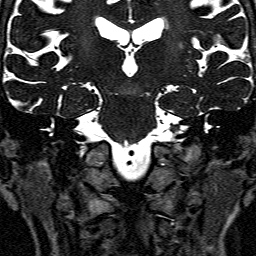
Routine MRI of the internal auditory meatuses and cerebellopontine angles, coronal plane, 1 T, female patient. The patient's left is on the viewer's right.
Slice 20 of 35, T2-weighted (0.7 mm spacing, numbered from anterior to posterior).
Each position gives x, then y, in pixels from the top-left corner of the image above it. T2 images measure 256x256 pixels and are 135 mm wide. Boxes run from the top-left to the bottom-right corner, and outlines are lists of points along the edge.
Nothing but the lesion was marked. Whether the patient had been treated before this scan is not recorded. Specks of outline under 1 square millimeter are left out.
There is a left-sided vestibular schwannoma, box {"x1": 169, "y1": 122, "x2": 180, "y2": 131}. On this slice it is 6.3 mm along its longest axis and 5.3 mm across.
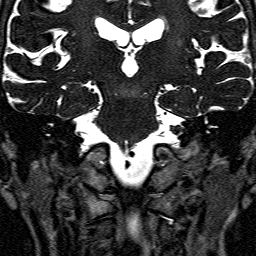
Slice 22 of 35.
Tumor: box {"x1": 170, "y1": 126, "x2": 182, "y2": 135}. On this slice it is 6.4 mm along its longest axis and 5 mm across.
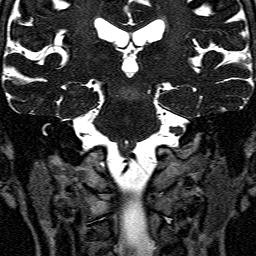
Slice 24 of 35.
Tumor: box {"x1": 170, "y1": 127, "x2": 182, "y2": 136}. On this slice it is 7.2 mm along its longest axis and 5.6 mm across.
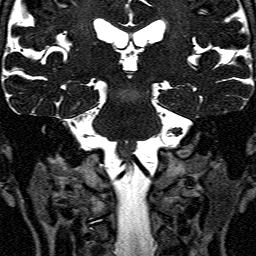
Slice 26 of 35.
Tumor: box {"x1": 171, "y1": 128, "x2": 182, "y2": 136}. On this slice it is 6.1 mm along its longest axis and 5.1 mm across.
These levels pass through the back part of the tumor, which measures 9.1 mm from front to back in all.